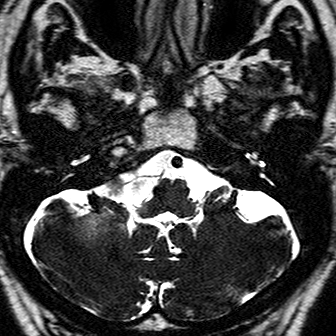
Routine MRI of the internal auditory meatuses and cerebellopontine angles, axial plane, 1.5 T, man. The patient's left is on the viewer's right.
T2-weighted 3D DRIVE image, slice 14/40 from the bottom; slice spacing 0.7 mm.
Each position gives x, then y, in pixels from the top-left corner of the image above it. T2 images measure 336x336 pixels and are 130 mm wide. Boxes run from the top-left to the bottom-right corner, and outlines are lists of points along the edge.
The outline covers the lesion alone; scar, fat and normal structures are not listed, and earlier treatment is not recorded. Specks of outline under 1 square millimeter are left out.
Vestibular schwannoma (acoustic neuroma) on the right, outline [120, 176], [113, 177], [107, 183], [108, 188], [112, 189], [112, 191], [109, 193], [110, 197], [113, 197], [114, 195], [123, 197], [125, 194], [123, 190], [125, 182], [123, 179], [120, 178]. On this slice it is 8.9 mm along its longest axis and 8.1 mm across. It is darker than the cerebrospinal fluid.
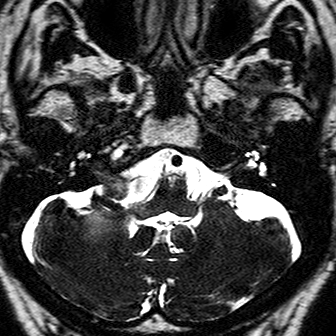
Slice 16 of 40, 1.4 mm higher.
The tumor on this image: outline [85, 159], [85, 167], [89, 173], [93, 175], [95, 179], [97, 179], [98, 182], [104, 187], [105, 196], [109, 198], [114, 198], [115, 201], [124, 200], [128, 195], [129, 191], [128, 179], [116, 175], [108, 167], [102, 164], [87, 161]. On this slice it is 22 mm along its longest axis and 11 mm across.
These levels pass through the lower part of a right vestibular schwannoma (acoustic neuroma) that spans 19 mm from bottom to top.